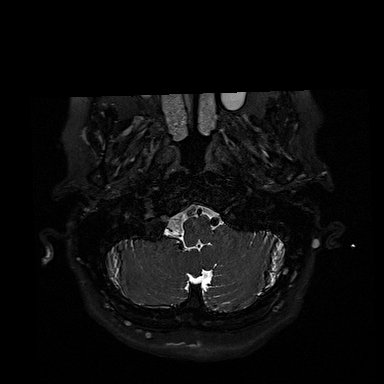
Routine clinical MRI of the inner ear region (axial, 3 T), woman; right side of the patient on the left.
Heavily T2-weighted, slice 11 of 88 (counted upward, 0.5 mm apart).
FINDINGS:
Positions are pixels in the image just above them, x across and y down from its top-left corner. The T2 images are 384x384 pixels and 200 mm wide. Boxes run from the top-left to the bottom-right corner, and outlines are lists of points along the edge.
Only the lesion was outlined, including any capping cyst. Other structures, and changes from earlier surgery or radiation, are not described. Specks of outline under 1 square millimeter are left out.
On the patient's right side there is a vestibular schwannoma: outline [164, 240], [164, 243], [167, 245], [168, 250], [176, 248], [176, 240], [175, 239], [171, 239], [171, 240], [165, 239]. It measures 7.4 x 6.7 mm on this slice (longest diameter and the width at right angles to it). Its signal is lower than that of CSF on this sequence. The tumor's outline begins on this slice and continues upward.
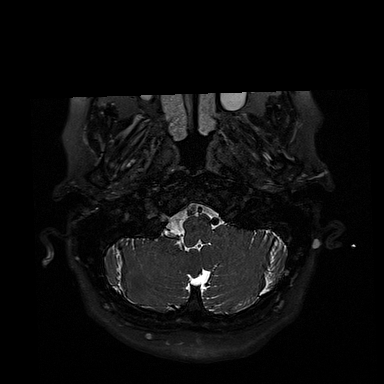
Slice 13 of 88.
Schwannoma, outline [174, 232], [168, 232], [167, 237], [161, 237], [160, 238], [160, 243], [168, 251], [172, 249], [172, 247], [176, 244], [176, 241], [177, 241], [176, 239], [174, 239], [174, 236], [175, 236]. It measures 10 x 8.8 mm on this slice (longest diameter and the width at right angles to it).
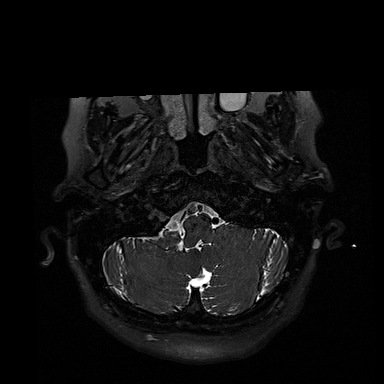
Slice 15 of 88.
Schwannoma, outline [174, 221], [169, 223], [168, 225], [169, 231], [163, 233], [162, 238], [152, 240], [153, 243], [157, 244], [164, 250], [175, 250], [176, 245], [181, 242], [181, 237], [176, 232], [178, 225]. It measures 16 x 13 mm on this slice (longest diameter and the width at right angles to it). It is darker than the cerebrospinal fluid.
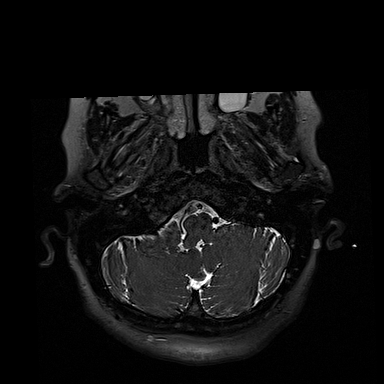
Slice 17 of 88.
Schwannoma, outline [180, 225], [175, 222], [169, 223], [167, 225], [167, 228], [163, 229], [160, 232], [159, 236], [157, 236], [156, 238], [146, 237], [144, 239], [146, 243], [148, 243], [151, 247], [164, 251], [168, 248], [175, 246], [176, 244], [181, 243]. It measures 20 x 13 mm on this slice (longest diameter and the width at right angles to it).
Impression:
These levels pass through the lower part of a right vestibular schwannoma that spans 34 mm from bottom to top.